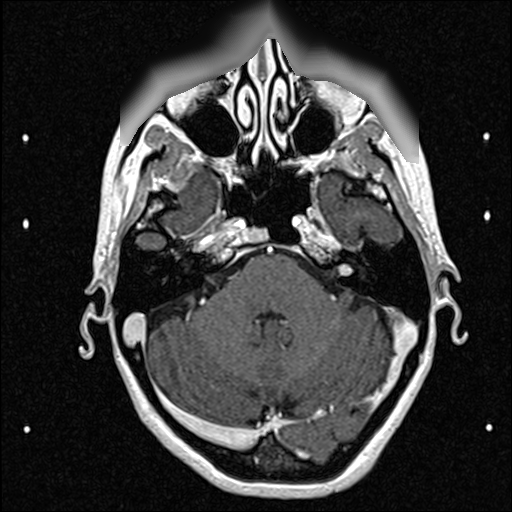
MRI through the posterior fossa, axial plane, 1.5 T. 54-year-old woman; planning study for stereotactic radiosurgery. Anterior is up and the patient's left is on the viewer's right.
Post-gadolinium T1-weighted, slice 42 of 160 (counted upward, 1 mm apart).
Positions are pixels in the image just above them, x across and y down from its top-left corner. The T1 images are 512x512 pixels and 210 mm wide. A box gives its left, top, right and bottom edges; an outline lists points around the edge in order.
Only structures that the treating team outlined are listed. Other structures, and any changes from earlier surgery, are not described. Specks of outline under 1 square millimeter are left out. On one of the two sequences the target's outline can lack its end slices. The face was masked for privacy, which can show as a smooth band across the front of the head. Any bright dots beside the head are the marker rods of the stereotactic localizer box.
Left vestibular schwannoma: box (x1=338 y1=264 x2=352 y2=275). On this slice it is 5.8 mm along its longest axis and 4.7 mm across. It is bright after contrast.
Left cochlea: box (x1=347 y1=257 x2=358 y2=264).
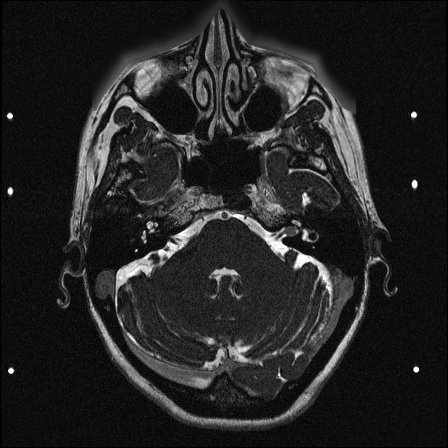
The matching CISS slice (40 of 80).
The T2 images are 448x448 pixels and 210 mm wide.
The tumor on this image: box (x1=284 y1=227 x2=296 y2=236). On this slice it is 5.8 mm along its longest axis and 4.7 mm across.
Left cochlea: box (x1=291 y1=220 x2=301 y2=227).
This level passes through the middle part of the tumor, which is 6 mm tall in all.
At their closest over all slices, the outlines of the tumor and the cochlea are 1.3 mm apart.